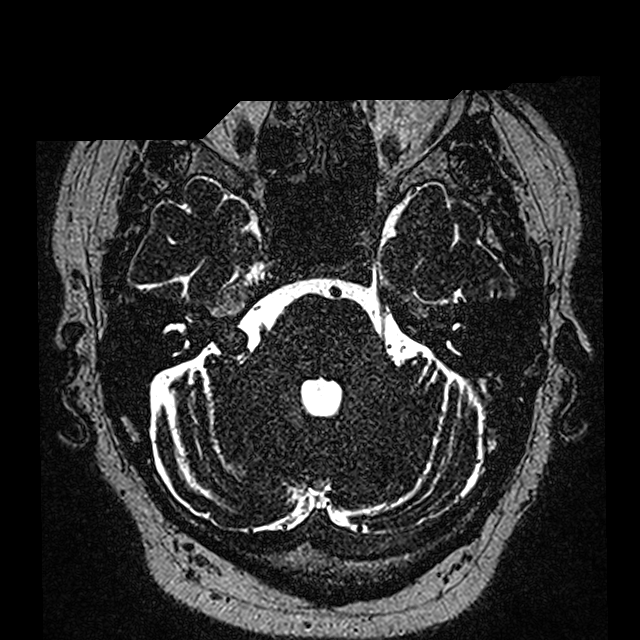
Routine clinical MRI of the inner ear region (axial, 1.5 T), male patient; right side of the patient on the left. The plane is angled, so extents across slices are measured along the stack.
High-resolution T2-weighted (SPACE), slice 43 of 72 (counted upward, 0.6 mm apart).
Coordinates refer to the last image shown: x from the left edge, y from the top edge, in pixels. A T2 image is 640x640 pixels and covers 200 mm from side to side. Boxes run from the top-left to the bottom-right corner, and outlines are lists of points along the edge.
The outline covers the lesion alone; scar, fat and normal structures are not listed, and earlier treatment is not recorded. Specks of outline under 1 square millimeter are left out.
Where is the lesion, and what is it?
On the patient's right side there is a vestibular schwannoma: outline [196,318], [195,326], [201,329], [215,342], [218,351], [222,355], [241,356], [247,351], [248,338], [239,327], [233,327], [230,324], [217,322], [209,319], [208,317]. On this slice it is 19 mm along its longest axis and 10 mm across. Its signal is lower than that of CSF on this sequence.
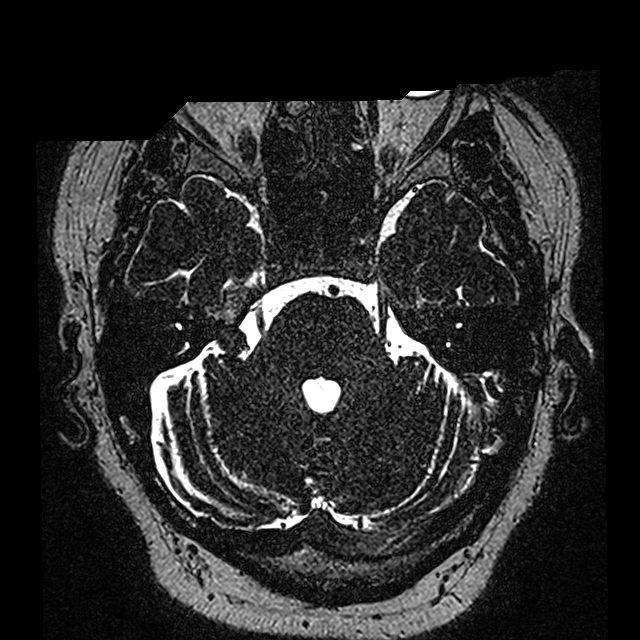
Slice 45 of 72.
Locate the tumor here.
The tumor on this image: outline [223,329], [222,332], [220,333], [220,346], [222,347], [225,355], [237,356], [237,355], [240,355], [244,350], [247,349], [247,345], [248,345], [247,337], [241,331], [237,330], [235,327]. On this slice it is 9.8 mm along its longest axis and 8.9 mm across. Compared with the bright fluid it appears gray.
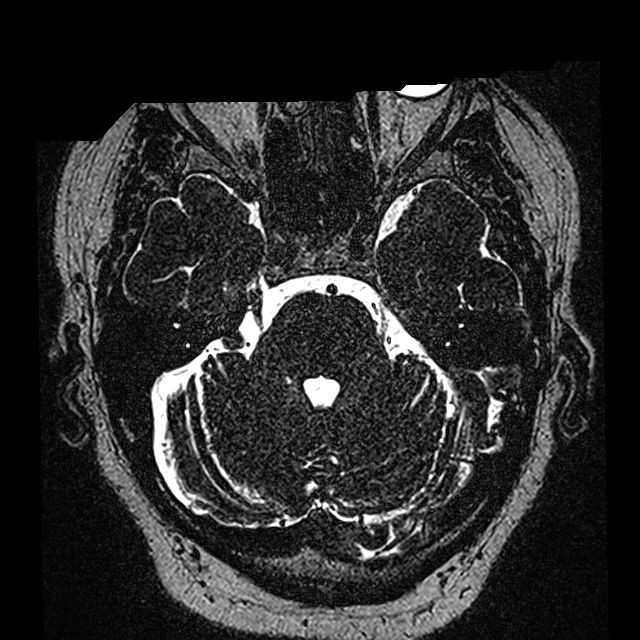
Slice 47 of 72.
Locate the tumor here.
The tumor on this image: outline [224,337], [224,345], [226,345], [228,347], [237,348], [237,347], [241,347], [241,346], [245,345], [245,339], [243,339], [241,337], [238,330], [230,330], [229,332], [227,332], [226,336]. On this slice it is 7 mm along its longest axis and 6 mm across.
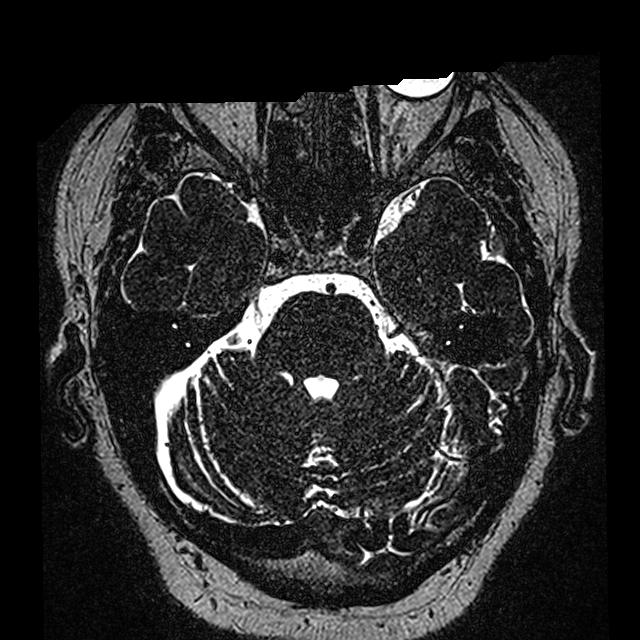
Slice 49 of 72.
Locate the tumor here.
The tumor on this image: box {"left": 228, "top": 333, "right": 241, "bottom": 345}. On this slice it is 4.4 mm along its longest axis and 4.1 mm across. This is the highest slice with a tumor outline.
These levels pass through the upper part of the tumor, which is 9.6 mm tall in all.